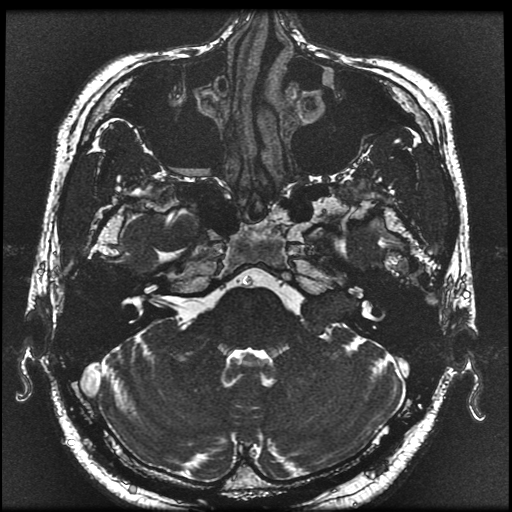
Routine MRI of the internal auditory meatuses and cerebellopontine angles, axial plane, 1.5 T, male patient. The patient's left is on the viewer's right.
High-resolution T2-weighted (FIESTA) image, slice 38/64 from the bottom; slice spacing 0.5 mm.
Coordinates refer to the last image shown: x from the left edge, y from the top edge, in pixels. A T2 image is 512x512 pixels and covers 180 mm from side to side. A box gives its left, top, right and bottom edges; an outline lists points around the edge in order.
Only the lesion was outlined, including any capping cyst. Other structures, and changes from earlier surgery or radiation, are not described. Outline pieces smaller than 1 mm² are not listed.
There is a left-sided acoustic neuroma (vestibular schwannoma), box (x1=301 y1=291 x2=361 y2=326). It measures 21 x 12 mm on this slice (longest diameter and the width at right angles to it). It is darker than the cerebrospinal fluid.
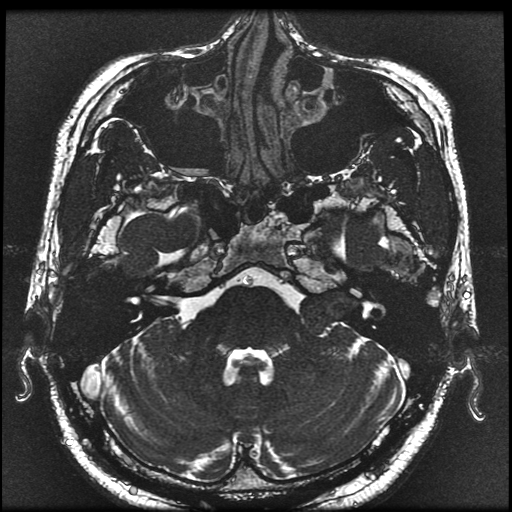
Slice 40 of 64, 1 mm higher.
The tumor on this image: box (x1=300 y1=291 x2=362 y2=334). It measures 22 x 14 mm on this slice (longest diameter and the width at right angles to it). Its signal is lower than that of CSF on this sequence.
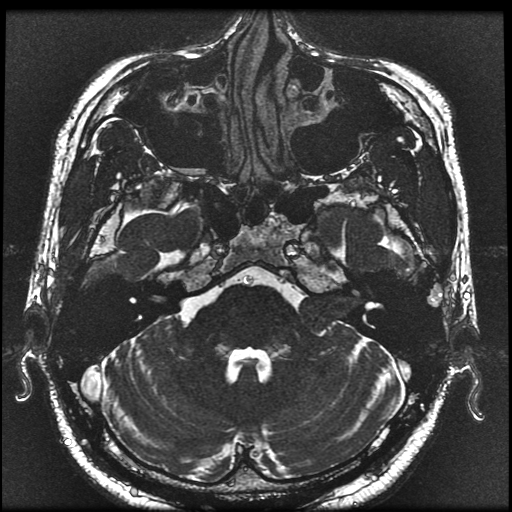
Slice 42 of 64, 1 mm higher.
The tumor on this image: box (x1=299 y1=293 x2=367 y2=332). It measures 24 x 13 mm on this slice (longest diameter and the width at right angles to it).
Largest axial size 24 x 13 mm, craniocaudal extent 12 mm, volume 1.3 cm³ (from the T2 outlines on all slices).